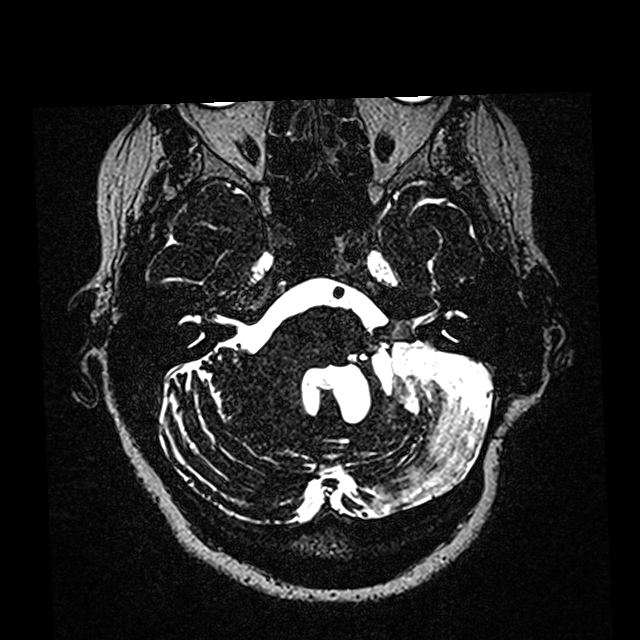
Axial MRI of the internal auditory canals at 1.5 T in a female patient, from routine clinical care. The patient's right is on the left of the image.
High-resolution T2-weighted (SPACE), slice 61 of 80 (counted upward, 0.6 mm apart).
FINDINGS:
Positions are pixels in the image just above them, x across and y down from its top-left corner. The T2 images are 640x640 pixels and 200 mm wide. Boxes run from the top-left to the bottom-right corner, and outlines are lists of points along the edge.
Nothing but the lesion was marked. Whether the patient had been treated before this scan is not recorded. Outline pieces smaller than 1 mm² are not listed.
There is a left-sided vestibular schwannoma, box (x1=374 y1=319 x2=416 y2=343). It measures 14 x 9.6 mm on this slice (longest diameter and the width at right angles to it). Its signal is lower than that of CSF on this sequence.
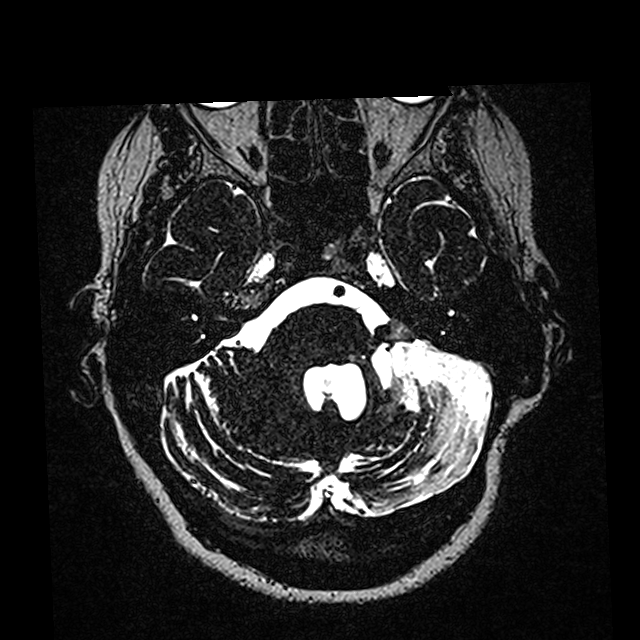
Slice 63 of 80, 1.2 mm higher.
The tumor on this image: box (x1=373 y1=320 x2=415 y2=343). It measures 13 x 8.1 mm on this slice (longest diameter and the width at right angles to it).
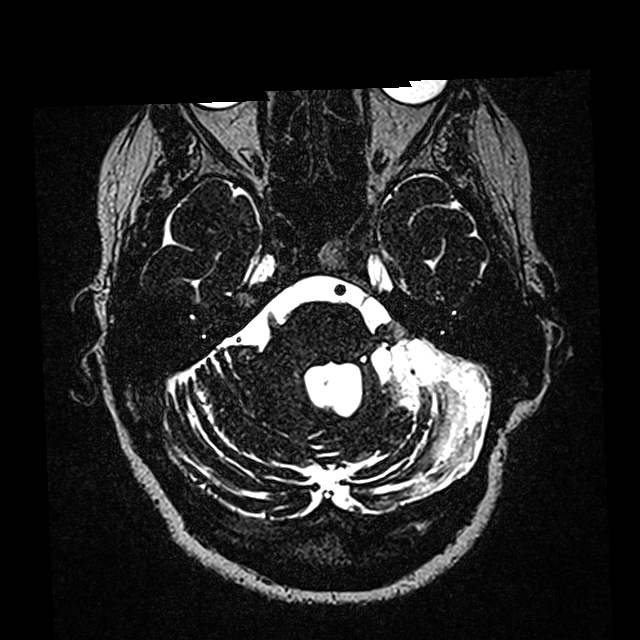
Slice 65 of 80, 1.2 mm higher.
The tumor on this image: box (x1=373 y1=320 x2=410 y2=345). It measures 12 x 7.6 mm on this slice (longest diameter and the width at right angles to it). It is darker than the cerebrospinal fluid.
Impression:
These levels pass through the middle part of the tumor, which is 22 mm tall in all.